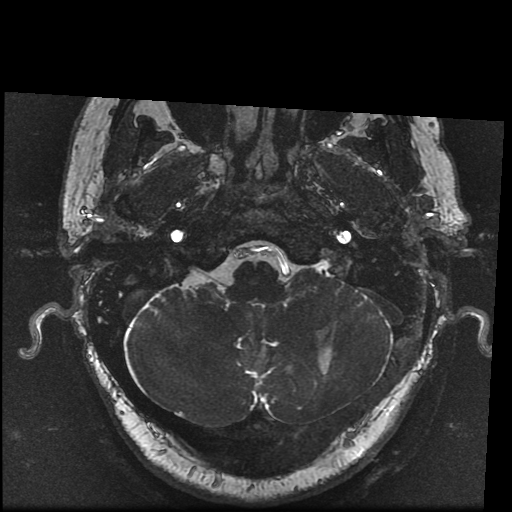
Routine clinical MRI of the inner ear region (axial, 1.5 T), woman; right side of the patient on the left.
High-resolution T2-weighted (FIESTA), slice 8 of 64 (counted upward, 0.5 mm apart).
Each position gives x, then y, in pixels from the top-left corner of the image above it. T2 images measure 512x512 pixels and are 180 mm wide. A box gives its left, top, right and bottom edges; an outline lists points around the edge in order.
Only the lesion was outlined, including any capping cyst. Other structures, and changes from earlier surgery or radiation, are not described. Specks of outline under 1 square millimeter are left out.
Left vestibular schwannoma: box (x1=310 y1=276 x2=330 y2=290). On this slice it is 7 mm along its longest axis and 5.1 mm across. This is the lowest slice with a tumor outline.
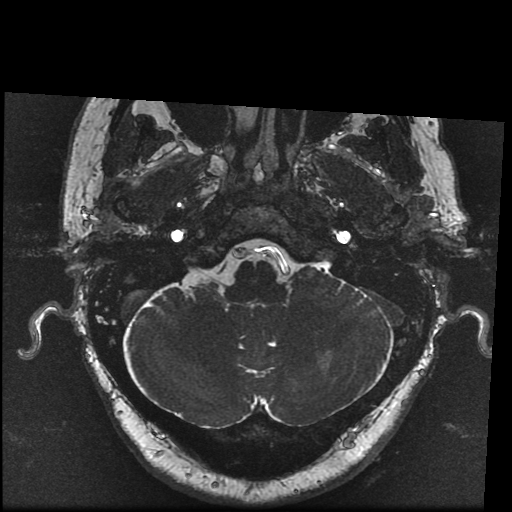
1 mm higher: slice 10/64.
The tumor on this image: box (x1=300 y1=266 x2=335 y2=290). On this slice it is 13 mm along its longest axis and 7.6 mm across. Its signal is lower than that of CSF on this sequence.
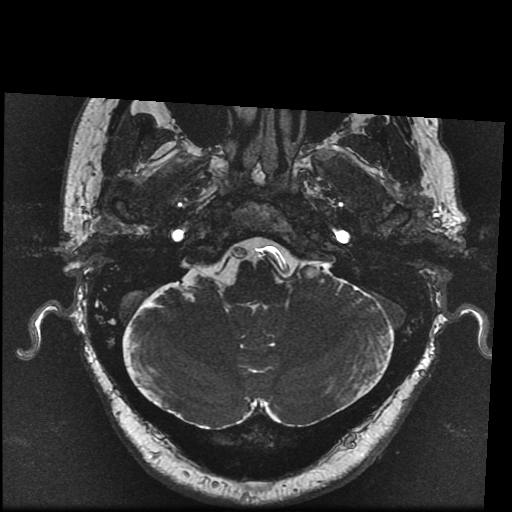
1 mm higher: slice 12/64.
The tumor on this image: box (x1=299 y1=265 x2=335 y2=293). On this slice it is 13 mm along its longest axis and 9.1 mm across.
These levels pass through the lower part of the tumor, which is 22 mm tall in all.